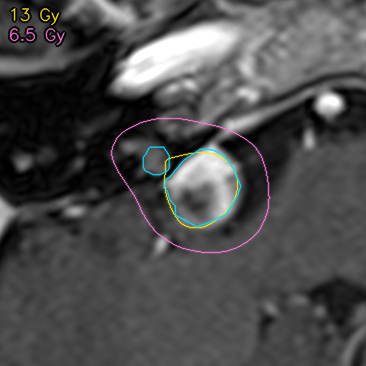
Radiosurgery plan review: outlines and dose lines on magnified axial MRI, field 50 mm wide, radiological orientation. 54-year-old female patient.
Lower level, contrast-enhanced T1-weighted.
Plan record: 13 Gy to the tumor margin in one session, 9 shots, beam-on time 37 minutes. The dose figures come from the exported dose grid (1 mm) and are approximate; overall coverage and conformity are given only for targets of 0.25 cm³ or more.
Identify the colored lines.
A right acoustic neuroma (vestibular schwannoma) is outlined in cyan. The prescription dose of 13 Gy is drawn in yellow and the 6.5 Gy isodose in pink. On this slice about 86% of the target is inside the prescription isodose.
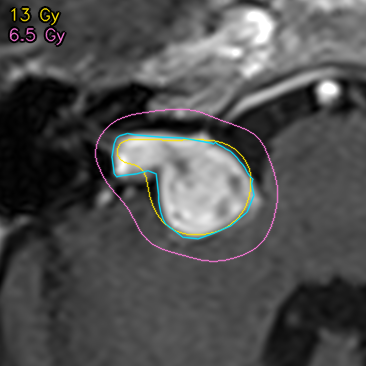
Level of the largest cross-section, contrast-enhanced T1-weighted.
On this slice about 91% of the target is inside the prescription isodose.
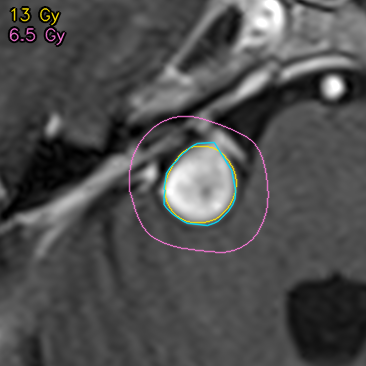
Contrast-enhanced T1-weighted, upper part of the target.
On this slice about 93% of the target is inside the prescription isodose.
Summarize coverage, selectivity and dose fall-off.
Target 1.5 cm³; prescription isodose volume 1.5 cm³; coverage ~93%; selectivity ~0.92; Paddick conformity index ~0.86; gradient index ~3.0; maximum dose ~26 Gy (prescription at the 50% isodose).